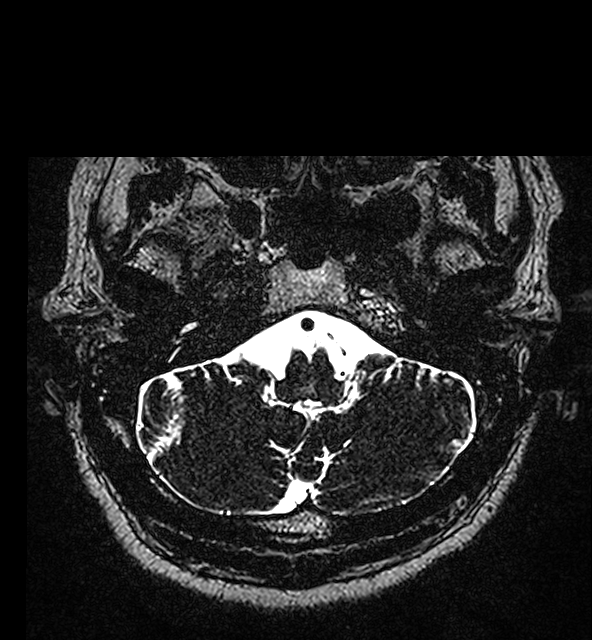
Axial MRI of the internal auditory canals at 1.5 T in a man, from routine clinical care. The patient's right is on the left of the image.
High-resolution T2-weighted (SPACE) image, slice 31/72 from the bottom; slice spacing 0.6 mm.
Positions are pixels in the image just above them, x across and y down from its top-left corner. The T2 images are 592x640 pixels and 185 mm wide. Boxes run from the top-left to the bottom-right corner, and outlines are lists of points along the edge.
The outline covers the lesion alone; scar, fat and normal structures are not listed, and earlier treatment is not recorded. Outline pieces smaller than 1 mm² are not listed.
Right vestibular schwannoma: box [237, 349, 245, 359]. Longest in-plane diameter 3.3 mm, perpendicular width 2.4 mm. The tumor's outline begins on this slice and continues upward.
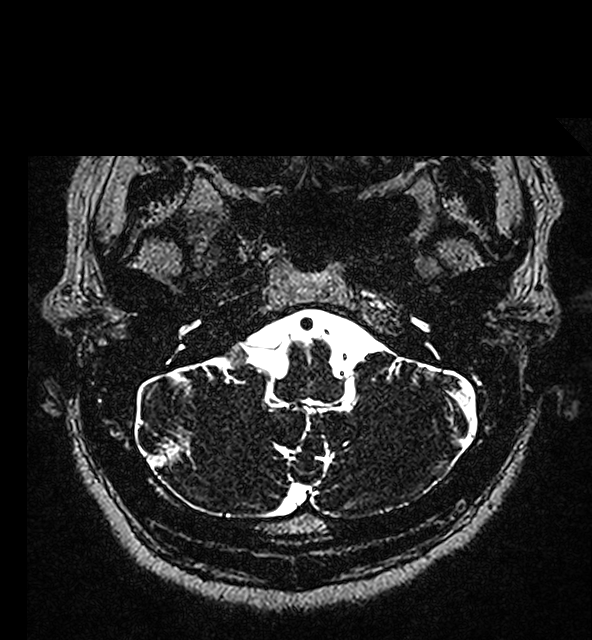
Slice 33 of 72, 1.2 mm higher.
The tumor on this image: box [225, 345, 249, 368]. Longest in-plane diameter 7.6 mm, perpendicular width 7.3 mm. It is darker than the cerebrospinal fluid.
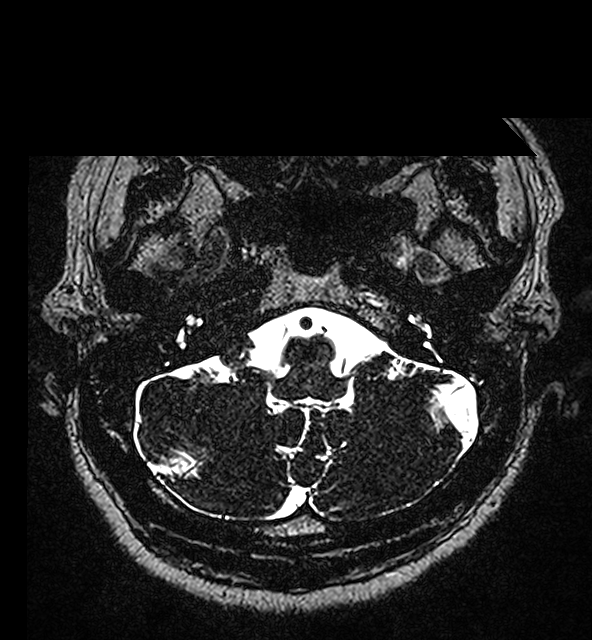
Slice 35 of 72, 1.2 mm higher.
The tumor on this image: box [219, 334, 255, 370]. Longest in-plane diameter 12 mm, perpendicular width 11 mm. It is darker than the cerebrospinal fluid.
These levels pass through the lower part of a right vestibular schwannoma that spans 13 mm from bottom to top.